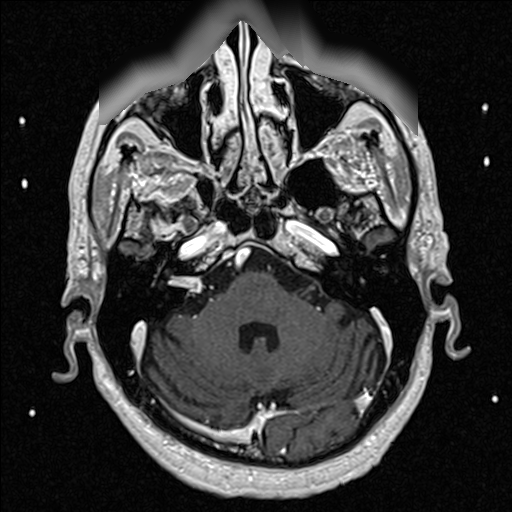
MRI through the posterior fossa, axial plane, 1.5 T. 81-year-old male patient; planning study for stereotactic radiosurgery. Anterior is up and the patient's left is on the viewer's right.
Contrast-enhanced T1-weighted image, slice 40/160 from the bottom; slice spacing 1 mm.
Findings:
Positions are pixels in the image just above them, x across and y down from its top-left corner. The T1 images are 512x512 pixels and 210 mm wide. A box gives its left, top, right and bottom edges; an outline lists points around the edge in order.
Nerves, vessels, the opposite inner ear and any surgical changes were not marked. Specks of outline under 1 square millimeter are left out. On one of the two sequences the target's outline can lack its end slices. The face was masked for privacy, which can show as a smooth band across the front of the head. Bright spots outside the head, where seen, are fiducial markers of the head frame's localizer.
Vestibular schwannoma on the right, outline (202,289), (200,292), (199,293), (191,292), (190,288), (172,286), (169,284), (168,282), (172,279), (172,278), (175,277), (200,278), (202,284). It measures 14 x 6.4 mm on this slice (longest diameter and the width at right angles to it). It enhances and is brighter than brain.
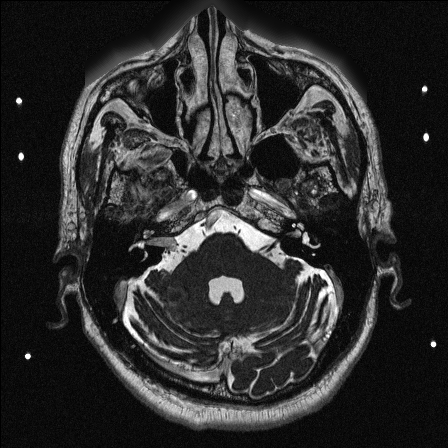
The matching thin-slice T2-weighted CISS slice (37 of 80).
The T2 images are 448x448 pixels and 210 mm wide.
The tumor on this image: outline (177,248), (174,251), (167,250), (165,247), (148,244), (146,241), (157,237), (174,237), (177,243). It measures 15 x 6.7 mm on this slice (longest diameter and the width at right angles to it). Compared with the bright fluid it appears gray.
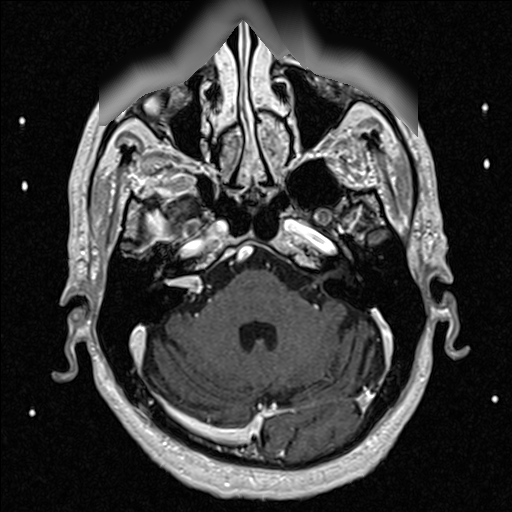
Slice 41 of 160, contrast-enhanced T1-weighted.
The tumor on this image: outline (202,290), (199,293), (191,292), (188,288), (168,285), (165,282), (165,280), (186,276), (198,276), (201,281). It measures 16 x 7.1 mm on this slice (longest diameter and the width at right angles to it).
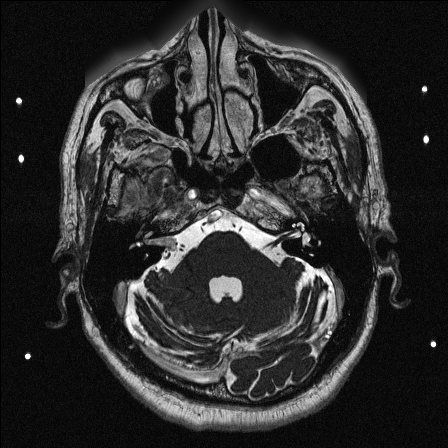
The matching thin-slice T2-weighted CISS slice (38 of 80).
The tumor on this image: outline (177,249), (174,251), (167,250), (165,246), (147,243), (145,241), (145,239), (173,236), (176,241). It measures 16 x 6.9 mm on this slice (longest diameter and the width at right angles to it).
Impression:
These levels pass through the middle part of a right vestibular schwannoma that spans 7 mm from bottom to top.